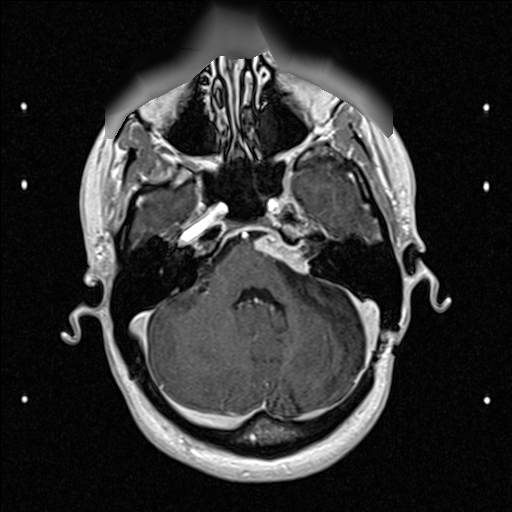
Stereotactic planning MRI (1.5 T), axial, 27-year-old female patient. Standard radiological display.
Slice 43 of 120, T1-weighted with contrast (1.5 mm spacing, numbered from below).
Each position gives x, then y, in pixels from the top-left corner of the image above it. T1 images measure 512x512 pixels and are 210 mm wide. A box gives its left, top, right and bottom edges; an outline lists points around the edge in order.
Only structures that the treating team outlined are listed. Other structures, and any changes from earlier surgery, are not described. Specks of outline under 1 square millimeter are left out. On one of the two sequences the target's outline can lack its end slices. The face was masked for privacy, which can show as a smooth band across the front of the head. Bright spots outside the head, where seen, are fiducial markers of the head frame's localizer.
On the patient's left side there is a vestibular schwannoma (acoustic neuroma): outline (x=254, y=241), (x=269, y=233), (x=281, y=236), (x=284, y=243), (x=291, y=246), (x=296, y=245), (x=300, y=240), (x=304, y=240), (x=305, y=245), (x=299, y=249), (x=303, y=253), (x=302, y=256), (x=304, y=260), (x=309, y=259), (x=309, y=273), (x=297, y=272), (x=283, y=261), (x=268, y=255), (x=265, y=255), (x=255, y=250). It measures 26 x 13 mm on this slice (longest diameter and the width at right angles to it). The lesion enhances.
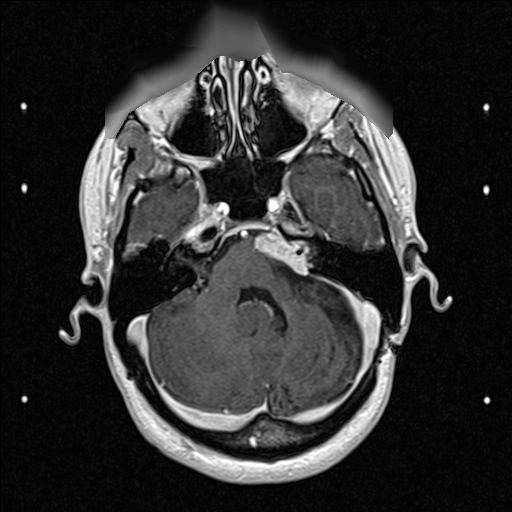
T1-weighted with contrast, one slice higher (44/120).
Schwannoma, box x1=254, y1=233, x2=309, y2=276. It measures 26 x 14 mm on this slice (longest diameter and the width at right angles to it). It enhances and is brighter than brain.
The tumor is at its widest on T1 slice 44: 26 x 14 mm. Over all slices it is 22 mm tall, with a volume of 2.6 cm³.